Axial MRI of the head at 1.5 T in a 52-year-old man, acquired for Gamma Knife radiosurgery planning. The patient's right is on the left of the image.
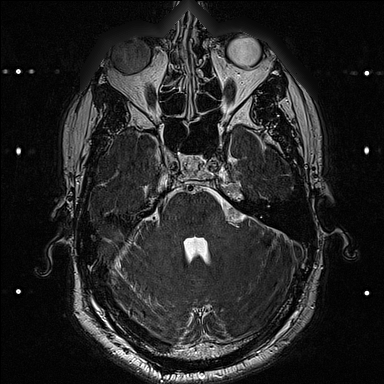
Slice 20 of 40, thin-slice T2-weighted TSE (1.5 mm spacing, numbered from below).
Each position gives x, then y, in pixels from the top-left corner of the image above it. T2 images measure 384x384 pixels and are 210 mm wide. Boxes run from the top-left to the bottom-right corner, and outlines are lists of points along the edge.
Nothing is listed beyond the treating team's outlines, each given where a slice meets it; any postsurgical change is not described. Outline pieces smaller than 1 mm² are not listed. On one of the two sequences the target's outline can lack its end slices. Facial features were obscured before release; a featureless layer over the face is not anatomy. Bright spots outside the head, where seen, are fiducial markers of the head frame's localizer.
There is a left-sided vestibular schwannoma, outline (235, 223), (229, 221), (227, 217), (228, 211), (231, 207), (240, 213), (239, 220). Longest in-plane diameter 8.9 mm, perpendicular width 7.4 mm.
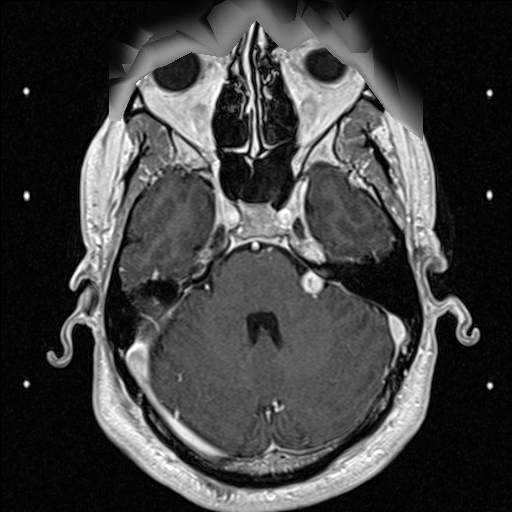
Nearly the same level, post-gadolinium T1-weighted, slice 39/120.
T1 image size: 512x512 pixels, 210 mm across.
The tumor on this image: outline (314, 295), (305, 292), (301, 285), (303, 276), (309, 270), (312, 271), (323, 279), (322, 289), (318, 294). Longest in-plane diameter 10 mm, perpendicular width 9.3 mm. The lesion enhances.
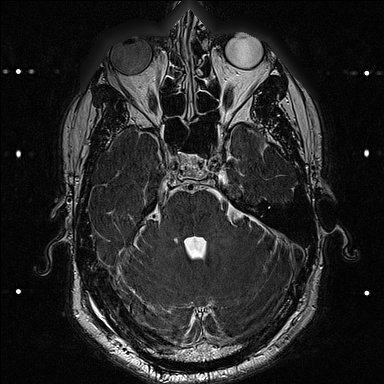
Next slice up, thin-slice T2-weighted TSE (21 of 40).
The tumor on this image: box [230, 211, 236, 220]. Longest in-plane diameter 4.9 mm, perpendicular width 3.6 mm.
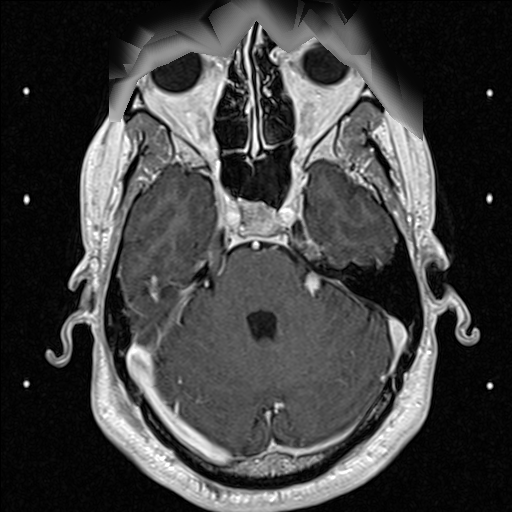
Nearly the same level, post-gadolinium T1-weighted, slice 40/120.
The tumor on this image: outline (311, 273), (319, 280), (318, 288), (315, 290), (312, 290), (307, 285), (308, 275). Longest in-plane diameter 7.3 mm, perpendicular width 5.2 mm.
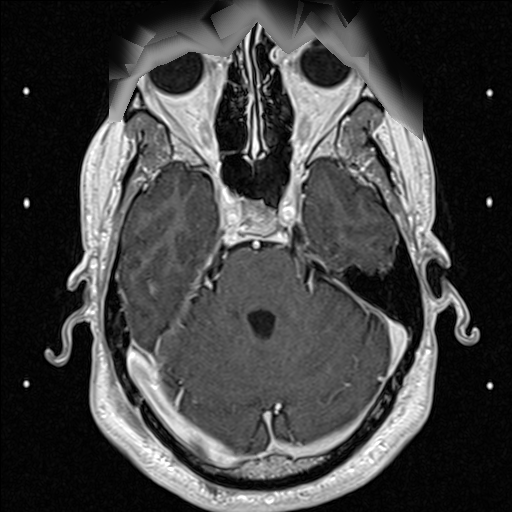
Next slice up, post-gadolinium T1-weighted (41 of 120).
The tumor on this image: box [308, 281, 314, 286]. Longest in-plane diameter 2.8 mm, perpendicular width 2.5 mm. It is bright after contrast. This slice clips the upper edge of the tumor.
These levels pass through the upper part of a left vestibular schwannoma that spans 14 mm from bottom to top.